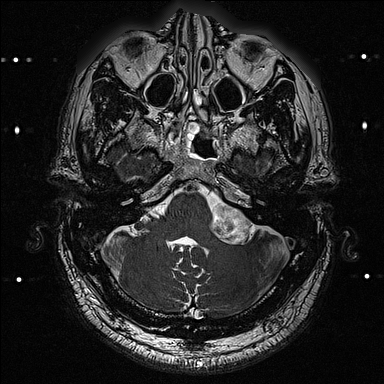
Stereotactic planning MRI (1.5 T), axial, 60-year-old male patient. Standard radiological display.
Slice 16 of 40, high-resolution T2-weighted (1.5 mm spacing, numbered from below).
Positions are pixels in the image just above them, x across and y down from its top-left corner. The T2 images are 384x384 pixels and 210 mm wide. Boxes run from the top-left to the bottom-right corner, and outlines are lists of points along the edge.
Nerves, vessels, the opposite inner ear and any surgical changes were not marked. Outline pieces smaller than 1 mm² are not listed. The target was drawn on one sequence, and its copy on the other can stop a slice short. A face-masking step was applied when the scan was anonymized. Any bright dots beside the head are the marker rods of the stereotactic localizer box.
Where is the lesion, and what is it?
Vestibular schwannoma (acoustic neuroma) on the left, box (x1=209 y1=205 x2=251 y2=243). On this slice it is 23 mm along its longest axis and 21 mm across.
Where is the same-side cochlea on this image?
The left cochlea: box (x1=257 y1=200 x2=264 y2=205).
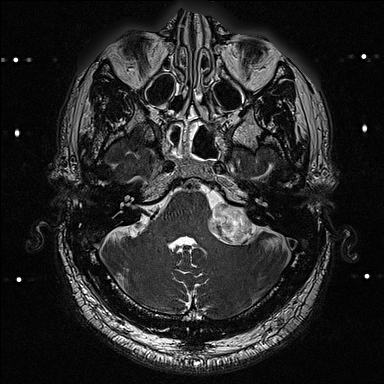
High-resolution T2-weighted, one slice higher (17/40).
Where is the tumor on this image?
Schwannoma, box (x1=208 y1=203 x2=251 y2=244). On this slice it is 24 mm along its longest axis and 22 mm across.
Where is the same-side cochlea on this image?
The left cochlea: box (x1=255 y1=198 x2=264 y2=205).
These levels pass through the lower part of the tumor, which is 27 mm tall in all.
The shortest distance from the tumor to the cochlea, over all slices, is 4.6 mm.